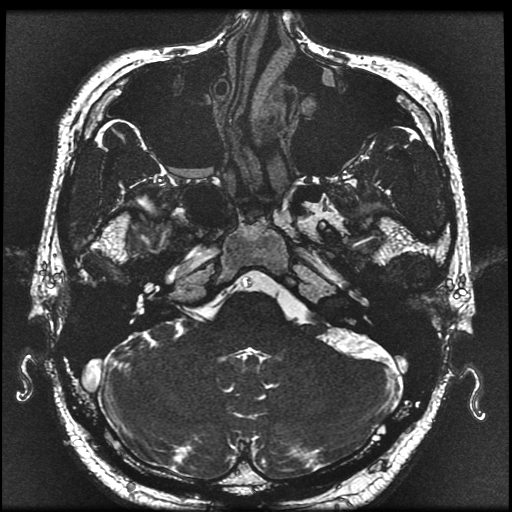
Routine MRI of the internal auditory meatuses and cerebellopontine angles, axial plane, 1.5 T, male patient. The patient's left is on the viewer's right.
Heavily T2-weighted 3D FIESTA image, slice 32/64 from the bottom; slice spacing 0.5 mm.
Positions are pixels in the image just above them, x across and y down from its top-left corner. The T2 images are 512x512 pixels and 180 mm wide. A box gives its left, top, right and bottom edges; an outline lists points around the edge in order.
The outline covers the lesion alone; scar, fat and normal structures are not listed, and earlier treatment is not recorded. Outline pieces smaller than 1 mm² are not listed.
Vestibular schwannoma on the left, outline [347,298], [328,299], [327,301], [323,302], [315,311], [308,312], [308,319], [313,322], [324,323], [324,318], [326,316], [328,316], [334,312], [338,312], [348,306]. On this slice it is 16 mm along its longest axis and 6.7 mm across. It is darker than the cerebrospinal fluid.
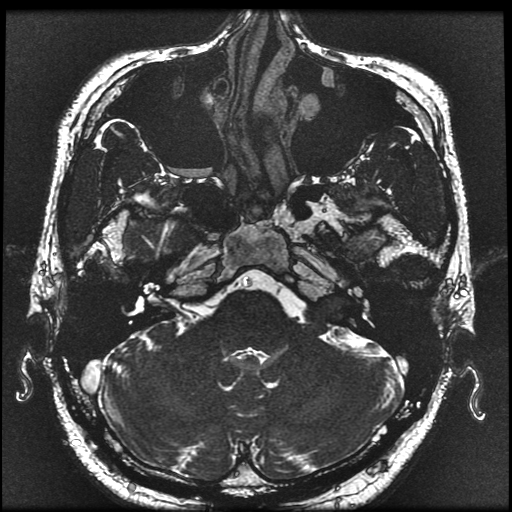
Slice 34 of 64, 1 mm higher.
The tumor on this image: outline [360,304], [344,296], [329,297], [322,302], [307,308], [304,312], [304,317], [308,322], [317,324], [326,324], [328,321], [340,322], [346,315], [359,308]. On this slice it is 20 mm along its longest axis and 9.4 mm across.
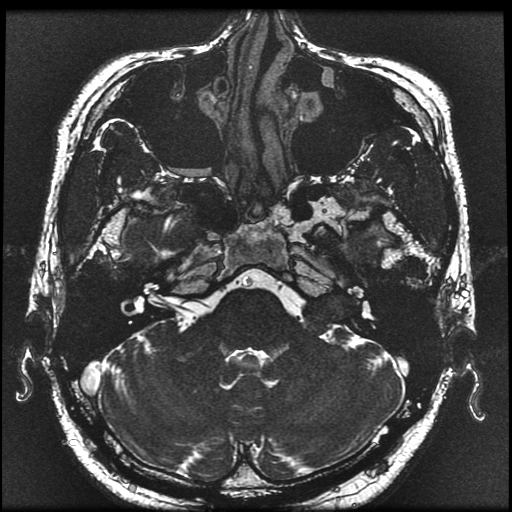
Slice 36 of 64, 1 mm higher.
The tumor on this image: outline [361,302], [355,296], [344,296], [338,294], [328,295], [319,298], [316,301], [312,301], [309,304], [305,304], [302,308], [302,315], [306,319], [312,320], [313,322], [333,323], [339,319], [354,315], [359,311]. On this slice it is 21 mm along its longest axis and 9.9 mm across. It is darker than the cerebrospinal fluid.
These levels pass through the lower part of the tumor, which is 12 mm tall in all.